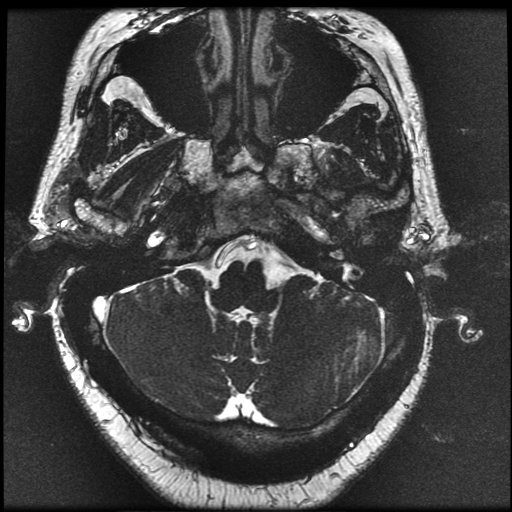
Axial MRI of the internal auditory canals at 1.5 T in a female patient, from routine clinical care. The patient's right is on the left of the image.
FIESTA, slice 23 of 56 (counted upward, 0.5 mm apart).
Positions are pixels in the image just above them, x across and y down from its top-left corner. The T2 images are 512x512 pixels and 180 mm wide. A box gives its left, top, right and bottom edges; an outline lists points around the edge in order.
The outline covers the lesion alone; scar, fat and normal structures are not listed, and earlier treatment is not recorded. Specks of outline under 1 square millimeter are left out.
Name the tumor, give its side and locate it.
Left vestibular schwannoma: outline [341,262], [338,260], [331,260], [330,262], [323,262], [322,264], [319,264], [319,265], [315,266], [313,268], [313,271], [315,272], [315,275], [317,275], [317,273], [320,270], [339,270], [341,268]. On this slice it is 10 mm along its longest axis and 4.3 mm across. The tumor's outline begins on this slice and continues upward.
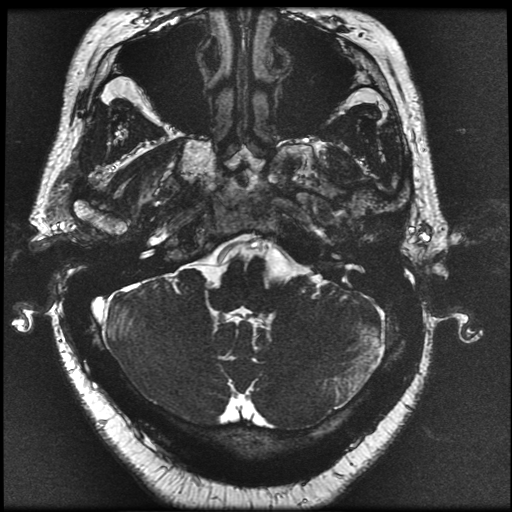
1 mm higher: slice 25/56.
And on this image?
Schwannoma, outline [312,272], [314,272], [314,273], [325,273], [325,272], [332,271], [332,270], [338,270], [338,269], [341,269], [342,267], [344,267], [344,263], [343,262], [327,262], [327,261], [318,262], [312,267]. On this slice it is 12 mm along its longest axis and 4.5 mm across. Its signal is lower than that of CSF on this sequence.
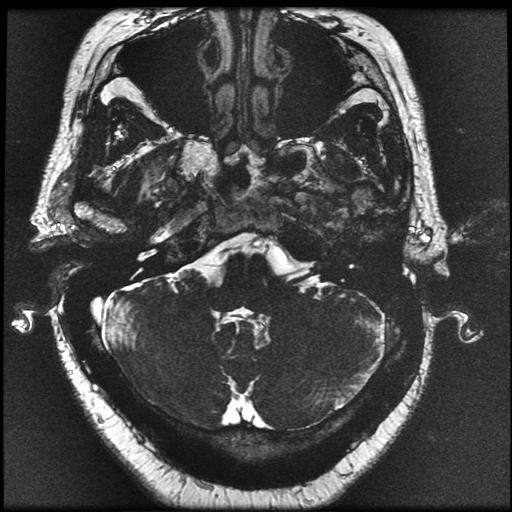
1 mm higher: slice 27/56.
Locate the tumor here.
Schwannoma, outline [311,273], [324,273], [326,271], [330,271], [330,270], [347,270], [347,269], [349,269], [349,264], [334,264], [332,262], [318,262], [318,263], [315,263], [315,265], [311,268]. On this slice it is 14 mm along its longest axis and 5 mm across.
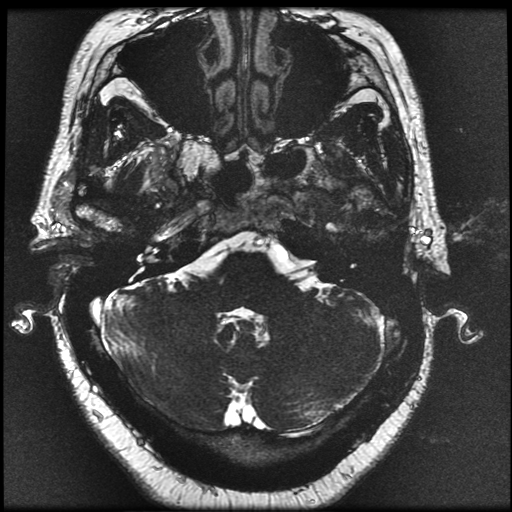
1 mm higher: slice 29/56.
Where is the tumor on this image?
Schwannoma, box {"left": 315, "top": 263, "right": 325, "bottom": 271}. On this slice it is 4 mm along its longest axis and 3.3 mm across. This slice clips the upper edge of the tumor.
Largest axial size 14 x 5 mm, craniocaudal extent 3.5 mm, volume 0.09 cm³ (from the T2 outlines on all slices).